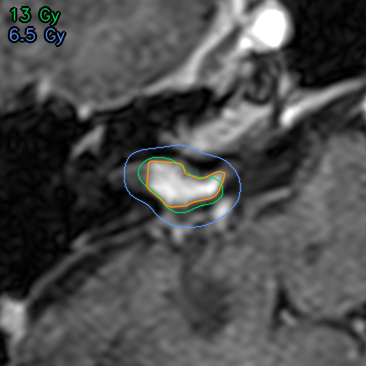
Close-up axial MR images (50 mm field) with the lines of a single-session Gamma Knife plan; 59-year-old female patient, patient's left on the viewer's right.
Lower level, contrast-enhanced T1-weighted.
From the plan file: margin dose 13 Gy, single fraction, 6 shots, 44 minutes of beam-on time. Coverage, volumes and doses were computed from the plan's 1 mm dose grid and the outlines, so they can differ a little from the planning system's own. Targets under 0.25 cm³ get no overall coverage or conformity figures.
Orange: the target, a right vestibular schwannoma. Green: the 13 Gy prescription isodose line. Blue: the 6.5 Gy line, half the prescription. On this slice about 95% of the target is inside the prescription isodose.
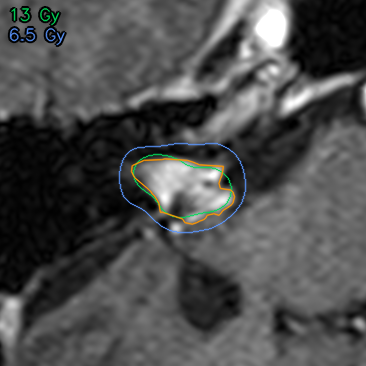
Level of the largest cross-section, contrast-enhanced T1-weighted.
On this slice about 89% of the target is inside the prescription isodose.
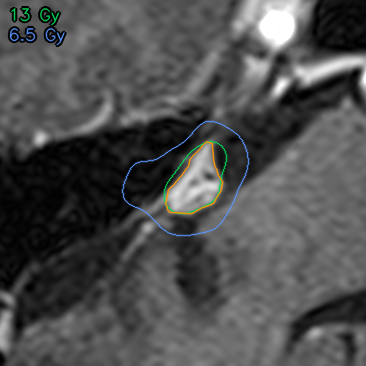
Upper level, contrast-enhanced T1-weighted.
On this slice about 97% of the target is inside the prescription isodose.
The target volume is 0.47 cm³ and the prescription isodose volume is 0.57 cm³. Coverage is about 93% and selectivity about 0.77, for a Paddick conformity index of about 0.71. The gradient index is about 2.9. The maximum dose is about 24 Gy, so the prescription falls on the 53% isodose.